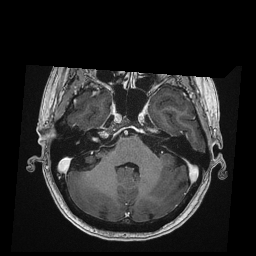
Routine clinical MRI of the inner ear region (axial, 1.5 T), female patient; right side of the patient on the left.
Contrast-enhanced T1-weighted, slice 34 of 116 (counted upward, 1.5 mm apart).
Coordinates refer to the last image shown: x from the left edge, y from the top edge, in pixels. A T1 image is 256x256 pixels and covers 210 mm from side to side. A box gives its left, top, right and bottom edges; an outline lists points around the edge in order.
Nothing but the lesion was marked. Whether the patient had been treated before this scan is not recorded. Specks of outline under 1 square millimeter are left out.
There is a right-sided acoustic neuroma (vestibular schwannoma), box (x1=90 y1=137 x2=100 y2=144). On this slice it is 9.2 mm along its longest axis and 6.1 mm across. The tumor's outline begins on this slice and continues upward.
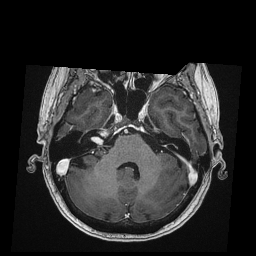
Slice 35 of 116.
Tumor: box (x1=91 y1=136 x2=104 y2=145). On this slice it is 12 mm along its longest axis and 6.6 mm across. It enhances strongly and fairly evenly.
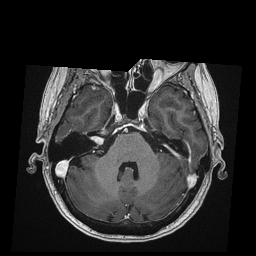
Slice 36 of 116.
Tumor: box (x1=89 y1=136 x2=105 y2=145). On this slice it is 14 mm along its longest axis and 7.5 mm across. The lesion enhances. This slice clips the upper edge of the tumor.
The tumor is at its widest on slice 36: 14 x 7.5 mm. Over all slices it is 4.5 mm tall, with a volume of 0.24 cm³.